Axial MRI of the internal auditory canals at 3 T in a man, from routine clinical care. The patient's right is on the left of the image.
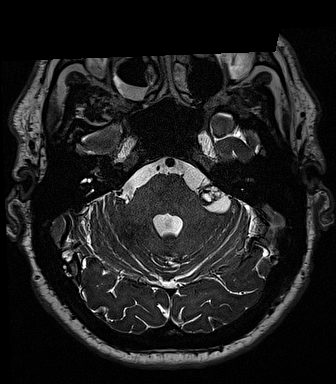
Slice 35 of 60, T2-weighted 3D SPACE (0.5 mm spacing, numbered from below).
Findings:
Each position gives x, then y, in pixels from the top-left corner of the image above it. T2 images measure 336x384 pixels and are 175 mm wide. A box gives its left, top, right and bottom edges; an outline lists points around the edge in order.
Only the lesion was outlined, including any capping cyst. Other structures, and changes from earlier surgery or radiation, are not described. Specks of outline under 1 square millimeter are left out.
Acoustic neuroma (vestibular schwannoma) on the left, outline (186,170), (184,173), (185,181), (188,187), (194,190), (198,195), (200,204), (215,214), (227,212), (230,199), (226,196), (225,192), (217,189), (213,185), (213,182), (205,177), (200,170). Longest in-plane diameter 30 mm, perpendicular width 14 mm.
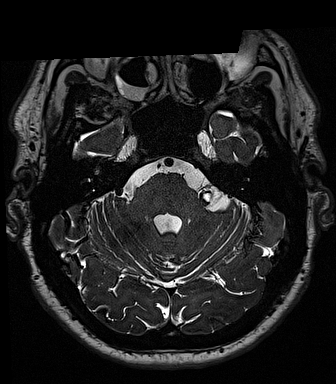
1 mm higher: slice 37/60.
Tumor: outline (184,172), (182,179), (185,181), (185,184), (189,188), (197,191), (197,195), (201,204), (207,210), (216,212), (222,211), (228,207), (228,196), (221,192), (217,187), (212,185), (200,170), (186,170). Longest in-plane diameter 29 mm, perpendicular width 14 mm.
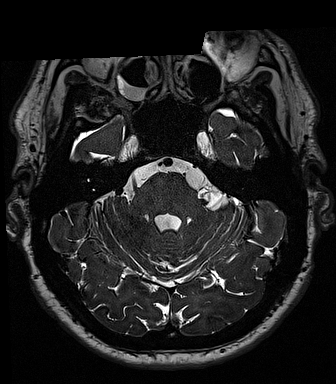
1 mm higher: slice 39/60.
Tumor: outline (187,172), (185,175), (185,181), (190,187), (197,191), (197,197), (203,206), (208,206), (211,210), (227,206), (227,197), (222,196), (222,192), (216,185), (208,184), (199,171). Longest in-plane diameter 27 mm, perpendicular width 13 mm.
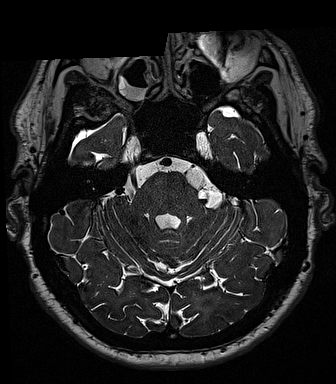
1 mm higher: slice 41/60.
Tumor: box (x1=186 y1=170 x2=222 y2=208). Longest in-plane diameter 25 mm, perpendicular width 13 mm.
Summary:
These levels pass through the middle part of the tumor, which is 20 mm tall in all.